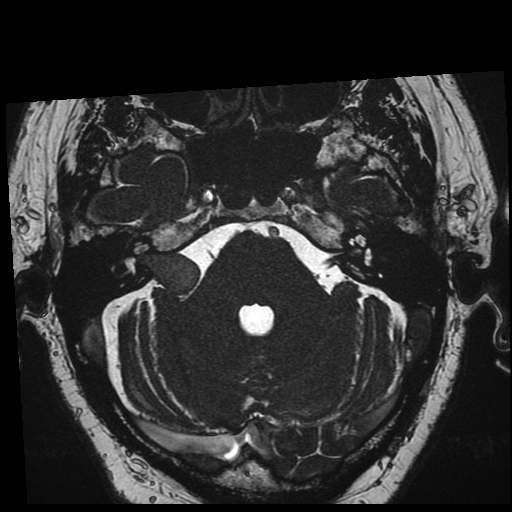
Routine MRI of the internal auditory meatuses and cerebellopontine angles, axial plane, 1.5 T, man. The patient's left is on the viewer's right.
Heavily T2-weighted 3D FIESTA, slice 28 of 64 (counted upward, 0.5 mm apart).
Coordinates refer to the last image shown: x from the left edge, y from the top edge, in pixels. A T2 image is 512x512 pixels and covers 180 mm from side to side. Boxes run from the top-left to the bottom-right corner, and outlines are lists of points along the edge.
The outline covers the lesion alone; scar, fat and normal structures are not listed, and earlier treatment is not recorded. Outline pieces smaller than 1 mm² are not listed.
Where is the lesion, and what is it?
On the patient's right side there is a vestibular schwannoma: box (x1=137 y1=254 x2=199 y2=294). It measures 23 x 14 mm on this slice (longest diameter and the width at right angles to it). Its signal is lower than that of CSF on this sequence.
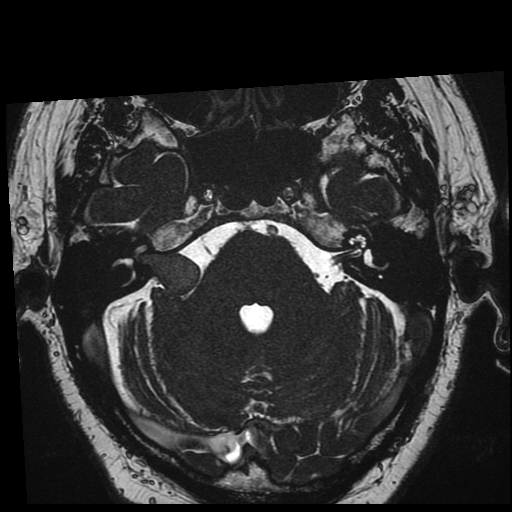
Slice 30 of 64, 1 mm higher.
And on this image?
Schwannoma, box (x1=139 y1=254 x2=200 y2=294). It measures 23 x 13 mm on this slice (longest diameter and the width at right angles to it). It is darker than the cerebrospinal fluid.
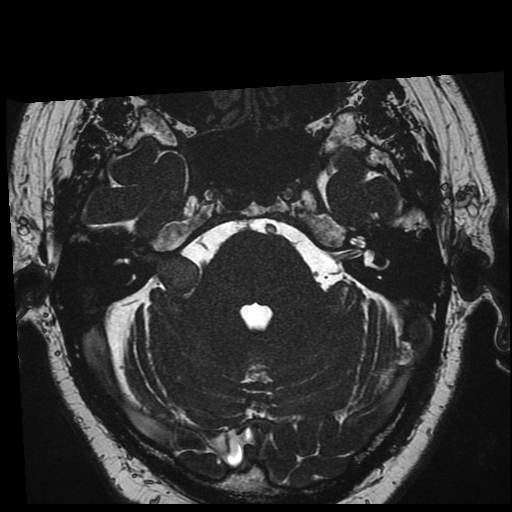
Slice 32 of 64, 1 mm higher.
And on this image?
Schwannoma, box (x1=141 y1=254 x2=199 y2=291). It measures 22 x 13 mm on this slice (longest diameter and the width at right angles to it).
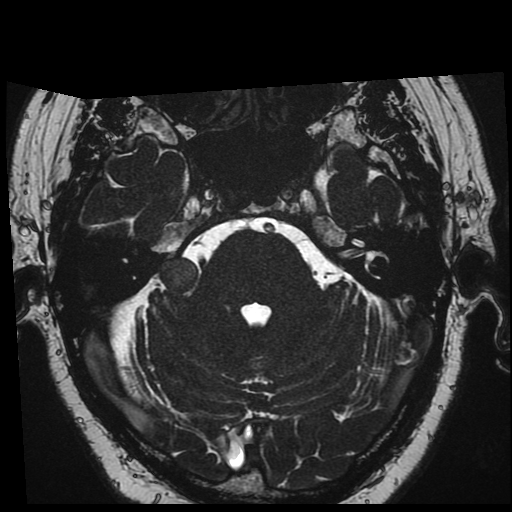
Slice 34 of 64, 1 mm higher.
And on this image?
Schwannoma, box (x1=160 y1=258 x2=199 y2=290). It measures 14 x 12 mm on this slice (longest diameter and the width at right angles to it). Its signal is lower than that of CSF on this sequence.
Right vestibular schwannoma, 23 x 14 mm at its widest on T2, 16 mm craniocaudally; volume 1.6 cm³.